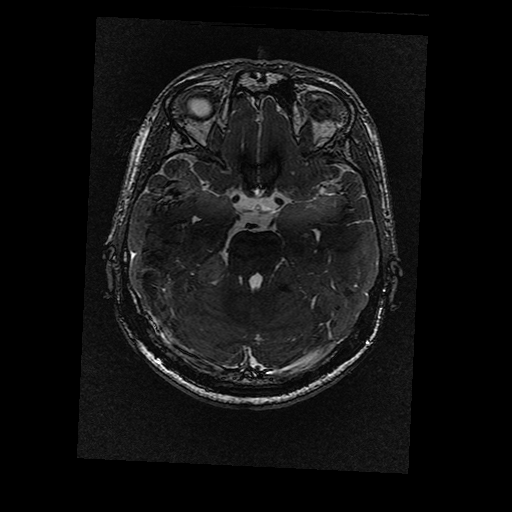
Routine MRI of the internal auditory meatuses and cerebellopontine angles, axial plane, 1.5 T, man. The patient's left is on the viewer's right.
Slice 122 of 144, heavily T2-weighted 3D FIESTA (0.4 mm spacing, numbered from below).
FINDINGS:
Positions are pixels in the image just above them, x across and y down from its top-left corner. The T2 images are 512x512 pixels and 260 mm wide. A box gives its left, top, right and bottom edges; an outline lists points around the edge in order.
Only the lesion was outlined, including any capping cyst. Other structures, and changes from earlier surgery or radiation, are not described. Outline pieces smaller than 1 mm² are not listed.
On the patient's right side there is an acoustic neuroma (vestibular schwannoma): box (x1=197 y1=254 x2=225 y2=283). On this slice it is 18 mm along its longest axis and 12 mm across. Its signal is lower than that of CSF on this sequence.
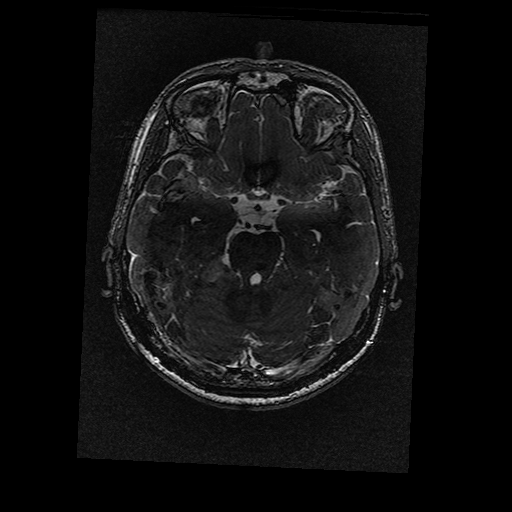
1.2 mm higher: slice 125/144.
Tumor: box (x1=202 y1=258 x2=223 y2=282). On this slice it is 14 mm along its longest axis and 9.3 mm across.
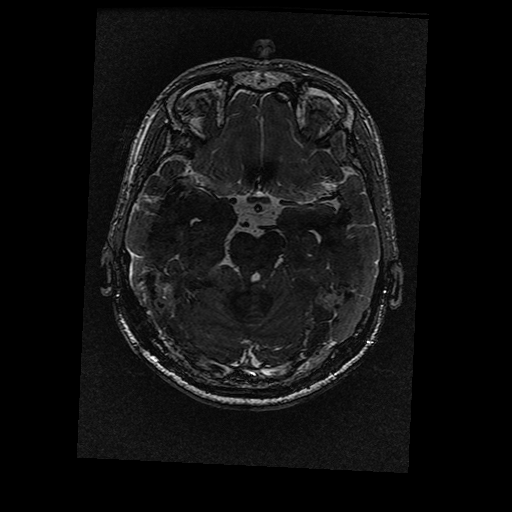
1.2 mm higher: slice 128/144.
Tumor: box (x1=207 y1=264 x2=221 y2=280). On this slice it is 10 mm along its longest axis and 5.6 mm across. This is the highest slice with a tumor outline.
Summary:
These levels pass through the upper part of the tumor, which is 24 mm tall in all.